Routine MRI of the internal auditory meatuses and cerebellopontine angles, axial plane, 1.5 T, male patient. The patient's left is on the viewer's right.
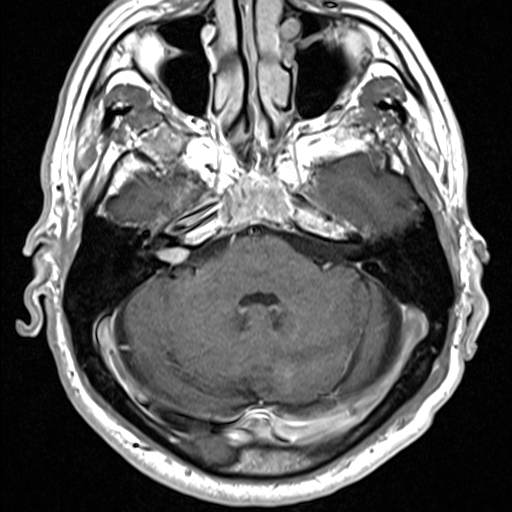
Slice 8 of 15, post-gadolinium T1-weighted (3.3 mm spacing, numbered from below).
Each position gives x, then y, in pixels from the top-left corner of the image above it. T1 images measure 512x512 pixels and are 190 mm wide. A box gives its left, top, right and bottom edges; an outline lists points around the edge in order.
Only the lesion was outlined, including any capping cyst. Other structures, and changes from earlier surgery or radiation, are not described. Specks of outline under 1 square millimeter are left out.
On the patient's right side there is a vestibular schwannoma: outline (157, 252), (157, 257), (158, 257), (159, 261), (167, 262), (170, 265), (180, 265), (182, 262), (187, 260), (190, 256), (190, 252), (188, 250), (184, 250), (183, 248), (160, 248), (160, 249), (158, 249), (158, 252). Longest in-plane diameter 12 mm, perpendicular width 7.3 mm. The lesion enhances fairly homogeneously.
Right vestibular schwannoma, 12 x 7.3 mm at its widest on T1, 3.3 mm craniocaudally; volume 0.20 cm³.